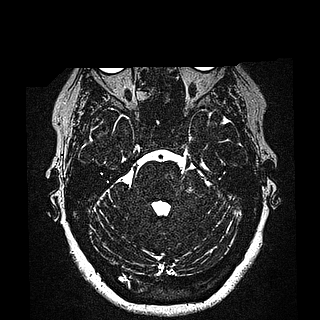
Axial 1.5 T MRI through the temporal bones and posterior fossa of a female patient; standard radiological display.
Slice 39 of 64, high-resolution T2-weighted (SPACE) (0.7 mm spacing, numbered from below).
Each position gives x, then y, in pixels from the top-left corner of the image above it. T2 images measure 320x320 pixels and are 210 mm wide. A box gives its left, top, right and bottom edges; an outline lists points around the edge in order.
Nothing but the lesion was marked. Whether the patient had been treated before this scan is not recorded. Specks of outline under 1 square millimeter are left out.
On the patient's left side there is a vestibular schwannoma (acoustic neuroma): outline (189, 169), (189, 171), (184, 174), (182, 179), (182, 185), (184, 190), (199, 197), (206, 196), (209, 190), (206, 182), (203, 181), (203, 178), (200, 176), (197, 169). Longest in-plane diameter 21 mm, perpendicular width 15 mm. Compared with the bright fluid it appears gray.
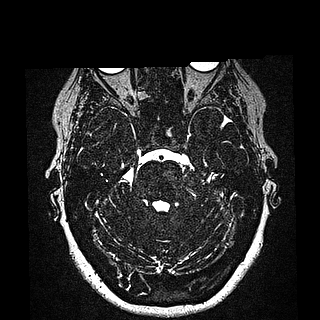
Slice 41 of 64, 1.4 mm higher.
Tumor: outline (188, 171), (186, 176), (183, 178), (183, 182), (186, 185), (186, 188), (191, 189), (191, 190), (199, 188), (204, 182), (203, 176), (200, 175), (198, 172). Longest in-plane diameter 14 mm, perpendicular width 13 mm.
These levels pass through the upper part of the tumor, which is 18 mm tall in all.